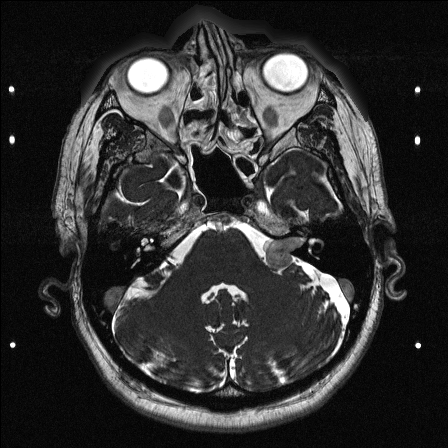
69-year-old male patient. Axial 1.5 T MRI through the skull base and posterior fossa, done to plan Gamma Knife treatment; right side of the patient on the left.
Slice 24 of 80, CISS (1.5 mm spacing, numbered from below).
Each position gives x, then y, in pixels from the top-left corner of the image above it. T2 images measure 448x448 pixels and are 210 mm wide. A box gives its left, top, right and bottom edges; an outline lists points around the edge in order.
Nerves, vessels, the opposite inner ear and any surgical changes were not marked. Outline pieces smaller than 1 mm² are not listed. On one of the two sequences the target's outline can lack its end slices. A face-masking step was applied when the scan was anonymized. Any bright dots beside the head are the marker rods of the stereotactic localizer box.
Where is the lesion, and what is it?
There is a left-sided vestibular schwannoma, outline (303,241), (300,247), (289,252), (291,259), (290,264), (287,267), (277,270), (271,268), (268,264), (266,250), (273,241), (290,238), (297,238). Longest in-plane diameter 20 mm, perpendicular width 14 mm. It is darker than the cerebrospinal fluid.
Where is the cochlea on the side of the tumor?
Left cochlea: box (x1=297 y1=230 x2=304 y2=236).
This level passes through the middle part of the tumor, which is 15 mm tall in all.
At their closest over all slices, the outlines of the tumor and the cochlea are 1.6 mm apart.